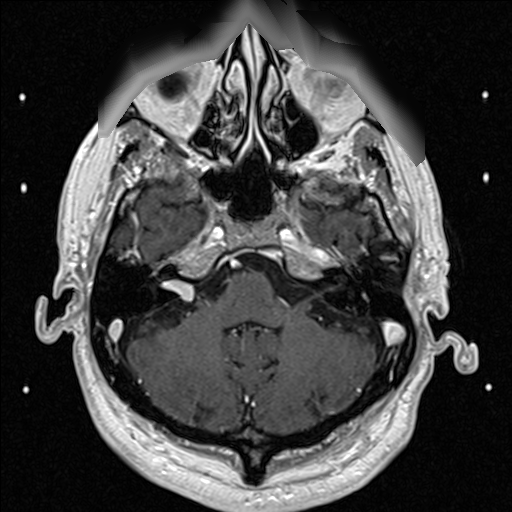
Axial MRI of the head at 1.5 T in a 68-year-old man, acquired for Gamma Knife radiosurgery planning. The patient's right is on the left of the image.
Slice 42 of 120, contrast-enhanced T1-weighted 3D gradient-echo (1.5 mm spacing, numbered from below).
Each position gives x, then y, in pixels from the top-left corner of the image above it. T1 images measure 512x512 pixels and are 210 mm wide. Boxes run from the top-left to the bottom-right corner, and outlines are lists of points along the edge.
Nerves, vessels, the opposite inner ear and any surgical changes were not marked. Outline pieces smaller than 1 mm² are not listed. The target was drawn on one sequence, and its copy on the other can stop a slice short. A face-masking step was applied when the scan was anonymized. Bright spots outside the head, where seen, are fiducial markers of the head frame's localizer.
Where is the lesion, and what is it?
Right vestibular schwannoma: outline [161,284], [164,281], [170,280], [180,281], [193,285], [194,290], [193,300], [191,302], [185,301], [176,293], [162,287]. On this slice it is 14 mm along its longest axis and 7.1 mm across. It enhances strongly and fairly evenly.
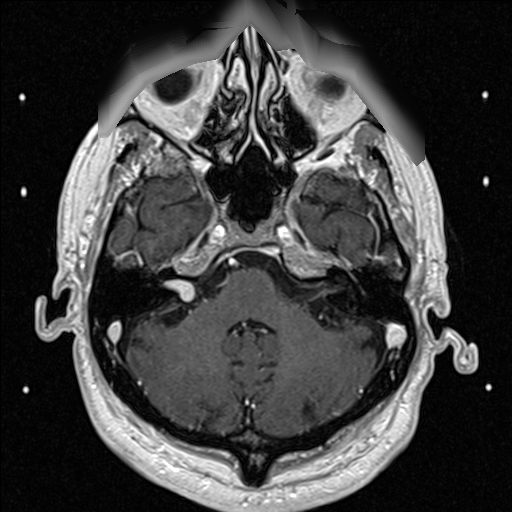
Contrast-enhanced T1-weighted 3D gradient-echo, one slice higher (43/120).
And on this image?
The tumor on this image: outline [166,281], [175,279], [190,282], [194,288], [194,298], [190,302], [184,301], [180,298], [179,293], [175,290], [167,287], [164,285]. On this slice it is 14 mm along its longest axis and 8 mm across.
These levels pass through the middle part of the tumor, which is 10 mm tall in all.